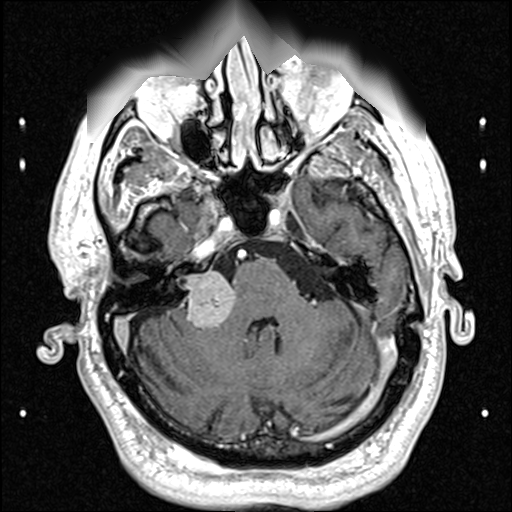
Stereotactic planning MRI (1.5 T), axial, 67-year-old male patient. Standard radiological display.
Slice 35 of 120, post-gadolinium T1-weighted (1.5 mm spacing, numbered from below).
Findings:
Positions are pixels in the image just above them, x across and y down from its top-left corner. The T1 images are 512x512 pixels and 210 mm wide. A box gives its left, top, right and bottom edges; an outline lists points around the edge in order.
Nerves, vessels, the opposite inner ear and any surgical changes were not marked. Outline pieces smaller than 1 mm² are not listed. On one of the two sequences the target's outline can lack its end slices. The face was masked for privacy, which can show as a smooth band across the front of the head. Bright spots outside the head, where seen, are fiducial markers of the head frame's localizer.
There is a right-sided acoustic neuroma (vestibular schwannoma), outline (217 272), (233 290), (233 304), (226 318), (219 324), (203 328), (196 326), (188 311), (188 297), (191 292), (186 287), (186 285), (190 284), (188 278), (191 275), (204 275), (212 271). On this slice it is 24 mm along its longest axis and 21 mm across. The lesion enhances fairly homogeneously.
Right cochlea: box {"x1": 174, "y1": 267, "x2": 188, "y2": 277}.
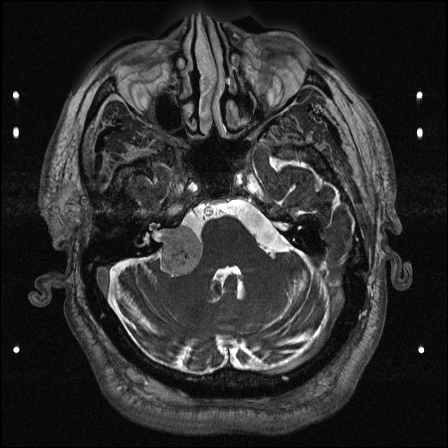
High-resolution T2-weighted (CISS) image at about the same level (slice 14 of 80).
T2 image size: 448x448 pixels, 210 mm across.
Tumor: outline (186 227), (200 242), (201 255), (195 267), (188 272), (175 275), (168 274), (161 260), (161 248), (164 244), (159 240), (160 237), (163 237), (161 232), (164 229), (175 229), (182 226). On this slice it is 24 mm along its longest axis and 22 mm across. Its signal is lower than that of CSF on this sequence.
Right cochlea: box {"x1": 149, "y1": 222, "x2": 161, "y2": 231}.
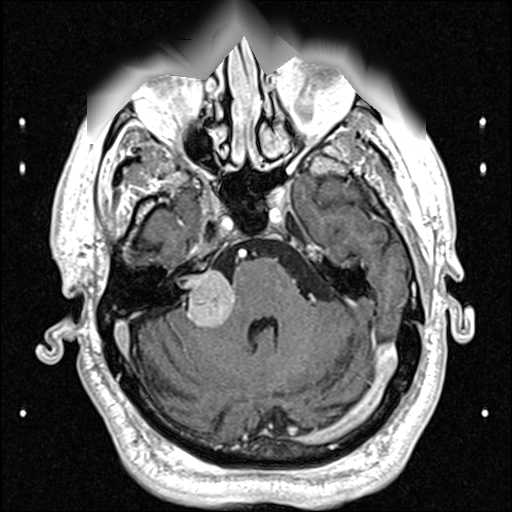
Post-gadolinium T1-weighted, one slice higher (36/120).
Tumor: outline (216 271), (222 275), (234 291), (234 302), (224 321), (212 327), (198 326), (188 311), (190 294), (193 292), (193 287), (184 287), (189 278). On this slice it is 24 mm along its longest axis and 22 mm across.
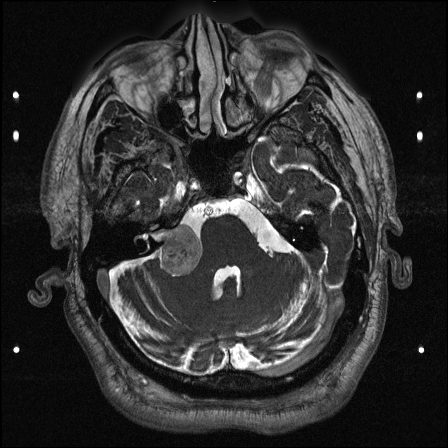
High-resolution T2-weighted (CISS) image at about the same level (slice 15 of 80).
Tumor: outline (195 267), (182 275), (169 273), (162 261), (163 246), (166 244), (166 240), (158 240), (162 232), (177 227), (185 226), (191 229), (202 247), (202 253). On this slice it is 24 mm along its longest axis and 22 mm across. It is darker than the cerebrospinal fluid.
Right cochlea: box {"x1": 149, "y1": 224, "x2": 160, "y2": 231}.
Impression:
Right acoustic neuroma (vestibular schwannoma), 24 x 22 mm at its widest on T1, 22 mm craniocaudally; volume 4.4 cm³.
The shortest distance from the tumor to the cochlea, over all slices, is 1.8 mm.